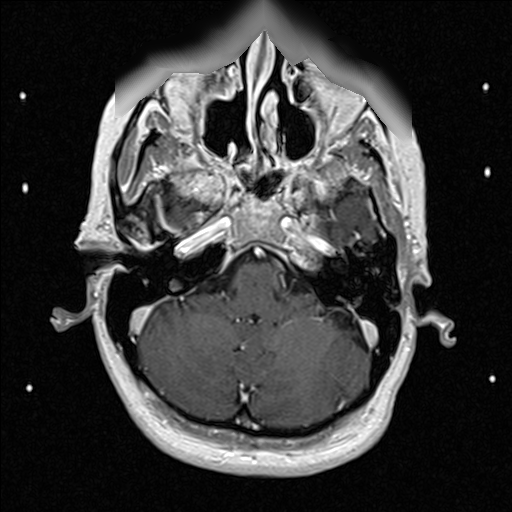
MRI through the posterior fossa, axial plane, 1.5 T. 63-year-old woman; planning study for stereotactic radiosurgery. Anterior is up and the patient's left is on the viewer's right.
Slice 41 of 120, contrast-enhanced T1-weighted 3D gradient-echo (1.5 mm spacing, numbered from below).
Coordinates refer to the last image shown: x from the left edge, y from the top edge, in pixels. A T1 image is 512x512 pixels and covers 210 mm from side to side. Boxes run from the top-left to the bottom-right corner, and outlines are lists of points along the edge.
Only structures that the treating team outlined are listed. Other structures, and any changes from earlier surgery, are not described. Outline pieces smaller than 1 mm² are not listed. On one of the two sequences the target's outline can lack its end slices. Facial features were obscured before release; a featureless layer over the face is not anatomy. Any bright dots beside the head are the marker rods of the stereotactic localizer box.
On the patient's right side there is a vestibular schwannoma (acoustic neuroma): box {"left": 202, "top": 282, "right": 211, "bottom": 292}. It measures 4.7 x 3.2 mm on this slice (longest diameter and the width at right angles to it). This slice clips the lower edge of the tumor.
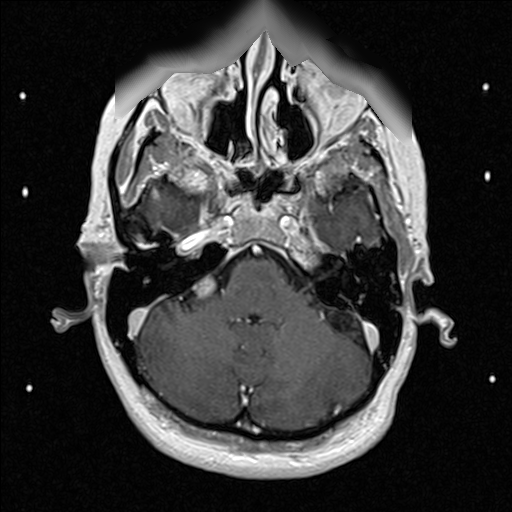
Slice 42 of 120, contrast-enhanced T1-weighted 3D gradient-echo.
The tumor on this image: outline [210,277], [213,280], [216,284], [214,289], [208,296], [202,298], [198,297], [196,290], [193,289], [193,286], [198,284], [207,276]. It measures 9.7 x 8.1 mm on this slice (longest diameter and the width at right angles to it). It enhances strongly and fairly evenly.
These levels pass through the lower part of a right vestibular schwannoma (acoustic neuroma) that spans 14 mm from bottom to top.